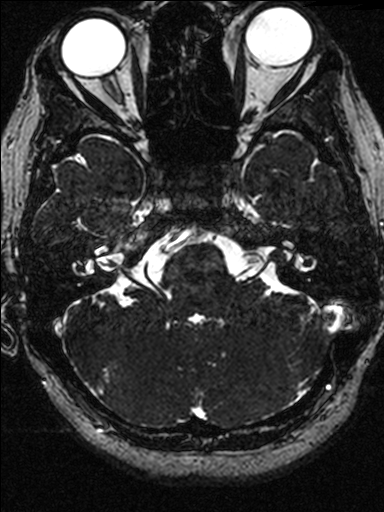
Routine MRI of the internal auditory meatuses and cerebellopontine angles, axial plane, 1.5 T, woman. The patient's left is on the viewer's right.
CISS image, slice 11/26 from the bottom; slice spacing 0.8 mm.
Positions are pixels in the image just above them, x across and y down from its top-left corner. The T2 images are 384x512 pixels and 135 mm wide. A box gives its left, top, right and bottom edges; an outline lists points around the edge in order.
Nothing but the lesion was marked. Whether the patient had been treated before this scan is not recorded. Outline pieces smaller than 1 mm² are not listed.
Vestibular schwannoma (acoustic neuroma) on the left, box left=269, top=249, right=287, bottom=264. It measures 7.4 x 5.4 mm on this slice (longest diameter and the width at right angles to it).
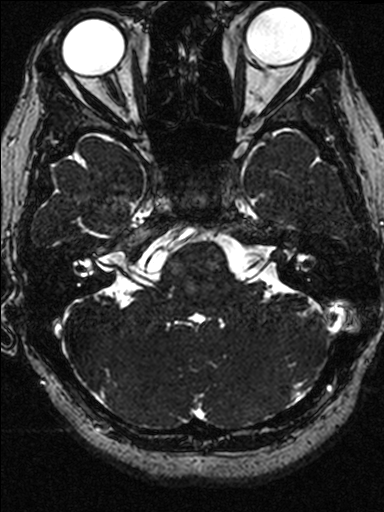
Slice 12 of 26.
Schwannoma, box left=270, top=250, right=287, bottom=262. It measures 6.4 x 5.4 mm on this slice (longest diameter and the width at right angles to it).
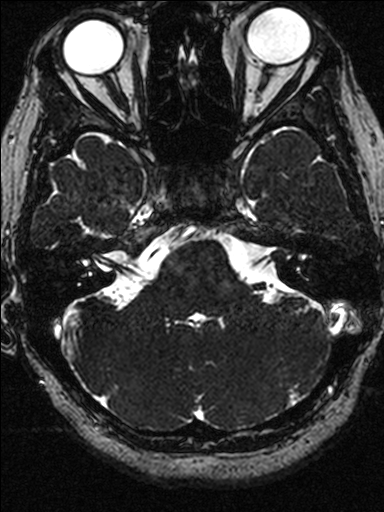
Slice 13 of 26.
Schwannoma, box left=271, top=250, right=286, bottom=262. It measures 5.6 x 4.6 mm on this slice (longest diameter and the width at right angles to it).
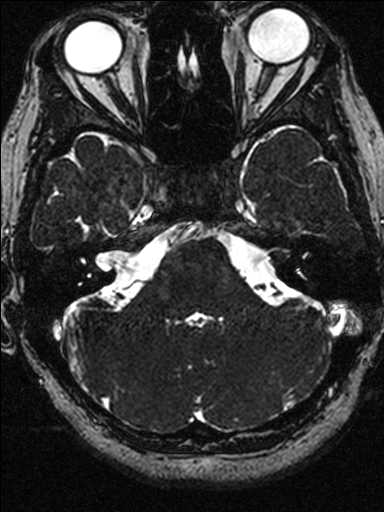
Slice 14 of 26.
Schwannoma, box left=269, top=250, right=286, bottom=262. It measures 6.4 x 4.5 mm on this slice (longest diameter and the width at right angles to it). The tumor's outline ends on this slice.
Largest axial size 7.4 x 5.4 mm, craniocaudal extent 5.6 mm, volume 0.11 cm³ (from the T2 outlines on all slices).